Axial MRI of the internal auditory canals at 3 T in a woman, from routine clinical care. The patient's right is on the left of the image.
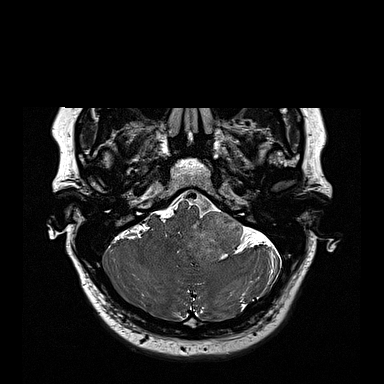
Heavily T2-weighted image, slice 22/80 from the bottom; slice spacing 0.5 mm.
Findings:
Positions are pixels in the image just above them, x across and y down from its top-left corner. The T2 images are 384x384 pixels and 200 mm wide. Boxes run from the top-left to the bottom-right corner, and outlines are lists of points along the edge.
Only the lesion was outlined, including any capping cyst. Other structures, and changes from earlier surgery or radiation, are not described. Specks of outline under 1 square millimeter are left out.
Left vestibular schwannoma: outline (222,211), (214,210), (212,213), (206,213), (204,217), (201,217), (194,230), (194,241), (200,253), (203,256), (209,257), (209,259), (219,259), (222,255), (232,252), (242,236), (242,225). It measures 26 x 25 mm on this slice (longest diameter and the width at right angles to it). Compared with the bright fluid it appears gray.
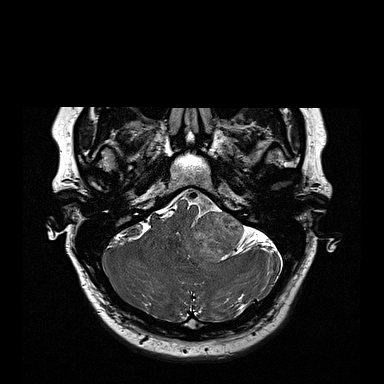
Slice 24 of 80.
Schwannoma, outline (210,210), (190,229), (190,239), (198,254), (206,257), (206,259), (215,261), (215,259), (220,259), (235,250), (239,244), (239,239), (242,237), (243,227), (230,214). It measures 28 x 25 mm on this slice (longest diameter and the width at right angles to it).
Impression:
These levels pass through the lower part of the tumor, which is 35 mm tall in all.